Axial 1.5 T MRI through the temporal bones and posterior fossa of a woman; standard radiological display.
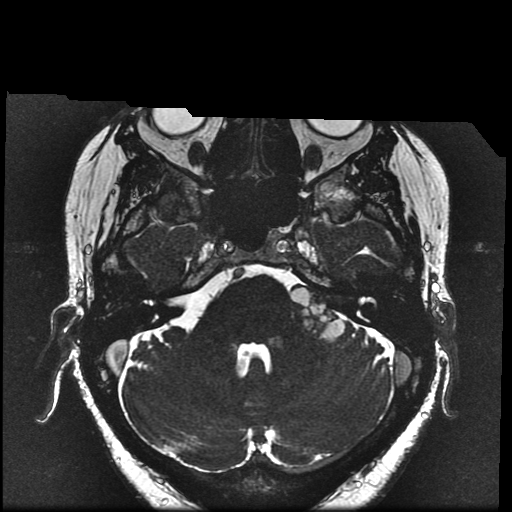
Slice 32 of 64, FIESTA (0.5 mm spacing, numbered from below).
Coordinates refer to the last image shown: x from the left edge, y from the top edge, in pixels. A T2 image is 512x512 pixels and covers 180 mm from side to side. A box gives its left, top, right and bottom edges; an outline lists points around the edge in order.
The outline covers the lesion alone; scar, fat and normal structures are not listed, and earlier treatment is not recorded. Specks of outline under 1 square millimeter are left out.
Acoustic neuroma (vestibular schwannoma) on the left, outline (291, 286), (291, 320), (296, 323), (300, 332), (323, 344), (334, 343), (347, 335), (344, 316), (330, 306), (331, 302), (345, 302), (345, 297), (316, 291), (307, 285). It measures 26 x 20 mm on this slice (longest diameter and the width at right angles to it).
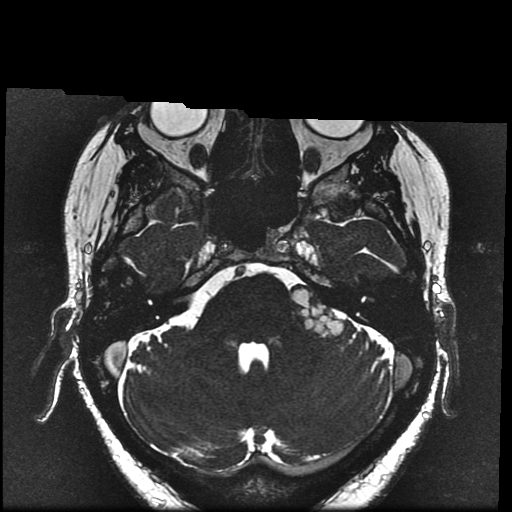
1 mm higher: slice 34/64.
Schwannoma, outline (290, 288), (290, 314), (294, 323), (304, 333), (316, 340), (325, 342), (337, 341), (345, 336), (348, 321), (337, 318), (335, 312), (317, 296), (314, 288), (300, 283). It measures 26 x 14 mm on this slice (longest diameter and the width at right angles to it).
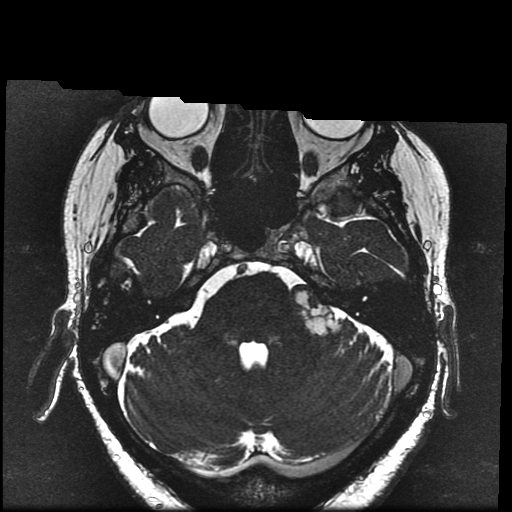
1 mm higher: slice 36/64.
Schwannoma, outline (291, 289), (294, 320), (302, 332), (306, 335), (323, 337), (329, 334), (338, 334), (342, 330), (340, 321), (334, 319), (334, 311), (317, 300), (311, 287), (308, 287), (306, 284), (298, 284). It measures 23 x 14 mm on this slice (longest diameter and the width at right angles to it).
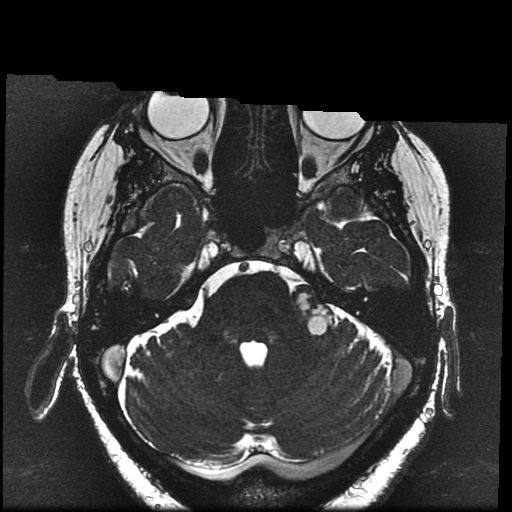
1 mm higher: slice 38/64.
Schwannoma, outline (296, 285), (292, 289), (292, 304), (310, 331), (310, 336), (319, 336), (326, 332), (330, 332), (334, 326), (333, 310), (326, 303), (323, 303), (318, 299), (311, 286). It measures 20 x 12 mm on this slice (longest diameter and the width at right angles to it).
These levels pass through the middle part of a left acoustic neuroma (vestibular schwannoma) that spans 23 mm from bottom to top.